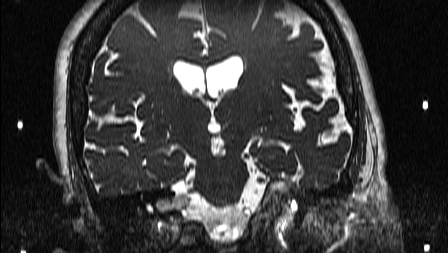
Stereotactic planning MRI (1.5 T), 75-year-old woman, reformatted in the coronal plane from axial slices. Superior is up; the patient's left is on the viewer's right.
CISS, coronal plane.
Findings:
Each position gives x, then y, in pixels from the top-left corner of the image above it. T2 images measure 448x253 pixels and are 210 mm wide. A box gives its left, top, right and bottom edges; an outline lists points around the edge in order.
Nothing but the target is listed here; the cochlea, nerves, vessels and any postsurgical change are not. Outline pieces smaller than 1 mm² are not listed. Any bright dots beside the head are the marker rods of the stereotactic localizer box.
On the patient's right side there is an acoustic neuroma (vestibular schwannoma): box {"left": 156, "top": 194, "right": 190, "bottom": 212}. It measures 16 mm from side to side and 8.4 mm from top to bottom in this plane. It is darker than the cerebrospinal fluid.
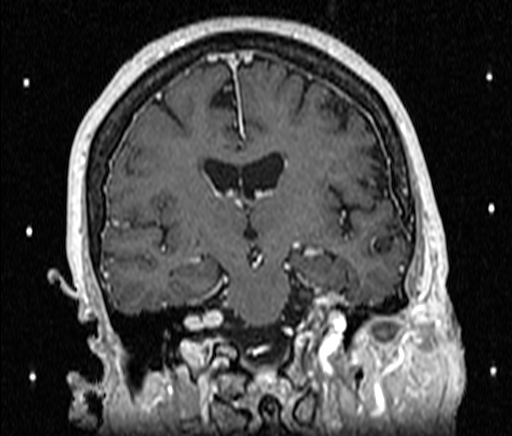
The same plane, post-gadolinium T1-weighted.
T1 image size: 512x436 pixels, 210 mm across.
Tumor: box {"left": 184, "top": 310, "right": 223, "bottom": 331}. It measures 16 mm from side to side and 8.6 mm from top to bottom in this plane. It is bright after contrast.
Summary:
From the outlines on all axial T1 slices, the tumor spans 17 mm from side to side, 11 mm from front to back and 9 mm from bottom to top; its volume is 0.59 cm³.